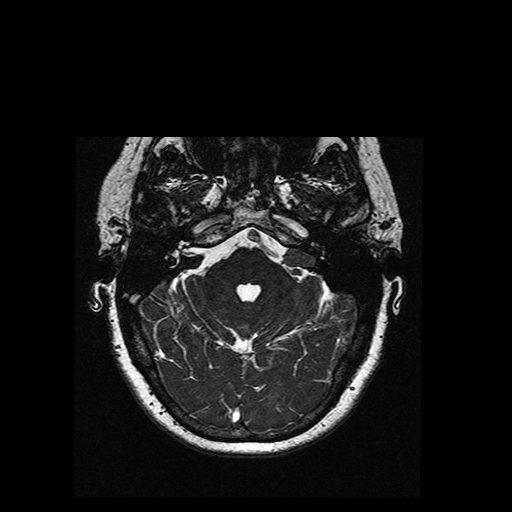
Axial MRI of the internal auditory canals at 1.5 T in a female patient, from routine clinical care. The patient's right is on the left of the image.
FIESTA, slice 68 of 144 (counted upward, 0.4 mm apart).
FINDINGS:
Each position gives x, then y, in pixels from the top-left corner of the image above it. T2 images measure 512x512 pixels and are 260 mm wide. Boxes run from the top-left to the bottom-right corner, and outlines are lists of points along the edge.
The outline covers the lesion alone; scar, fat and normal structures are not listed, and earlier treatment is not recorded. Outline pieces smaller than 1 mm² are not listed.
On the patient's left side there is a vestibular schwannoma: box x1=284, y1=249, x2=307, y2=267. It measures 13 x 11 mm on this slice (longest diameter and the width at right angles to it). Compared with the bright fluid it appears gray.
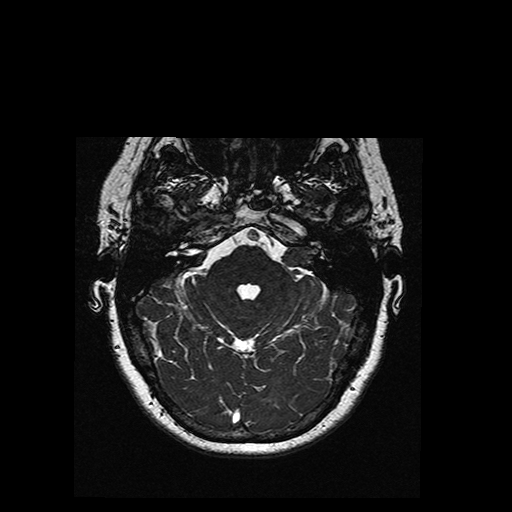
Slice 71 of 144.
Tumor: box x1=283, y1=247, x2=318, y2=266. It measures 19 x 10 mm on this slice (longest diameter and the width at right angles to it). It is darker than the cerebrospinal fluid.
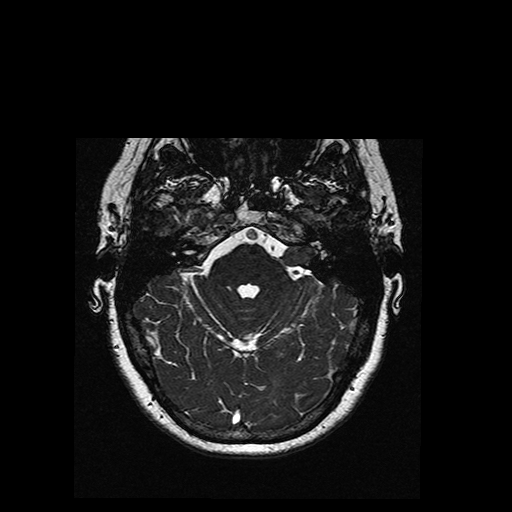
Slice 74 of 144.
Tumor: box x1=283, y1=246, x2=318, y2=266. It measures 19 x 10 mm on this slice (longest diameter and the width at right angles to it).
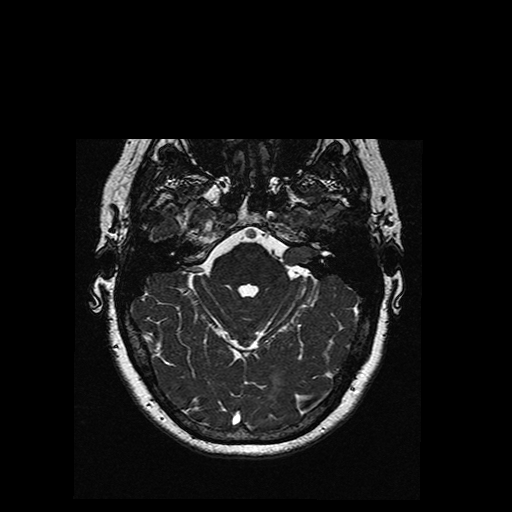
Slice 77 of 144.
Tumor: box x1=283, y1=246, x2=319, y2=266. It measures 19 x 9.8 mm on this slice (longest diameter and the width at right angles to it).
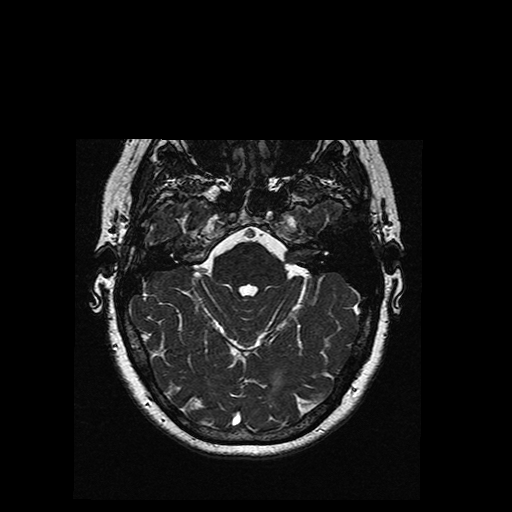
Slice 80 of 144.
Tumor: box x1=285, y1=248, x2=316, y2=262. It measures 16 x 6.7 mm on this slice (longest diameter and the width at right angles to it). Compared with the bright fluid it appears gray.
IMPRESSION:
These levels pass through the upper part of a left vestibular schwannoma that spans 9.6 mm from bottom to top.